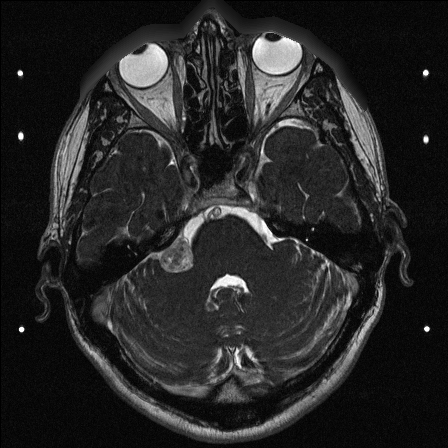
Axial MRI of the head at 1.5 T in a 55-year-old male patient, acquired for Gamma Knife radiosurgery planning. The patient's right is on the left of the image.
Slice 39 of 80, thin-slice T2-weighted CISS (1.5 mm spacing, numbered from below).
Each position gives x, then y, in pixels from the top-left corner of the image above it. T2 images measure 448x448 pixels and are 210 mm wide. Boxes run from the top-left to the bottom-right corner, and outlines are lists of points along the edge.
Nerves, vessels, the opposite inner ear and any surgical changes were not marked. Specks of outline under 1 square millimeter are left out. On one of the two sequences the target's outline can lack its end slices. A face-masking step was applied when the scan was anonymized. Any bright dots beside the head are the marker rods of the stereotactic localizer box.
There is a right-sided vestibular schwannoma, box {"x1": 160, "y1": 237, "x2": 194, "y2": 272}. Longest in-plane diameter 18 mm, perpendicular width 16 mm. Compared with the bright fluid it appears gray.
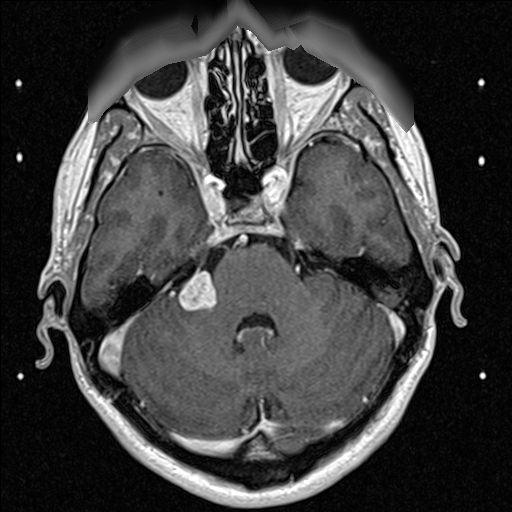
Contrast-enhanced T1-weighted 3D gradient-echo image at about the same level (slice 48 of 120).
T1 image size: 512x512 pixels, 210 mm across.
Schwannoma, box {"x1": 179, "y1": 271, "x2": 217, "y2": 310}. Longest in-plane diameter 18 mm, perpendicular width 15 mm. The lesion enhances fairly homogeneously.
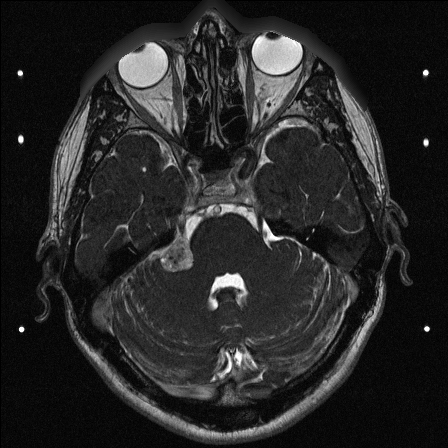
Thin-slice T2-weighted CISS, one slice higher (40/80).
Schwannoma, box {"x1": 161, "y1": 238, "x2": 193, "y2": 271}. Longest in-plane diameter 17 mm, perpendicular width 14 mm.
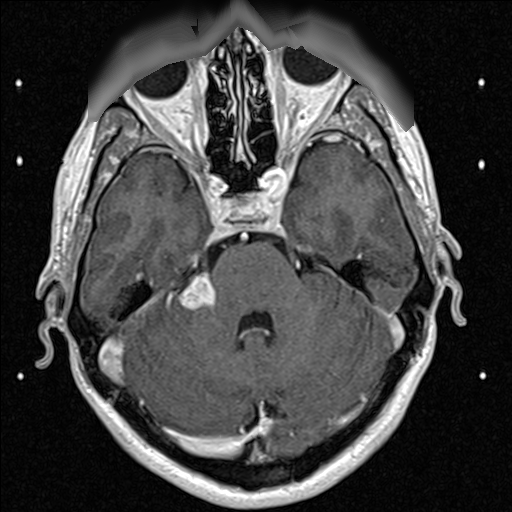
Contrast-enhanced T1-weighted 3D gradient-echo image at about the same level (slice 49 of 120).
Schwannoma, box {"x1": 179, "y1": 272, "x2": 215, "y2": 310}. Longest in-plane diameter 17 mm, perpendicular width 13 mm.
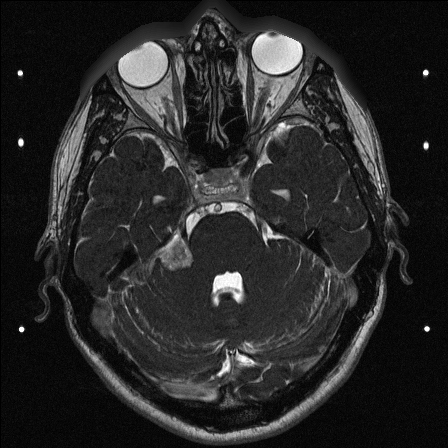
Thin-slice T2-weighted CISS, one slice higher (41/80).
Schwannoma, box {"x1": 163, "y1": 243, "x2": 192, "y2": 270}. Longest in-plane diameter 14 mm, perpendicular width 12 mm.
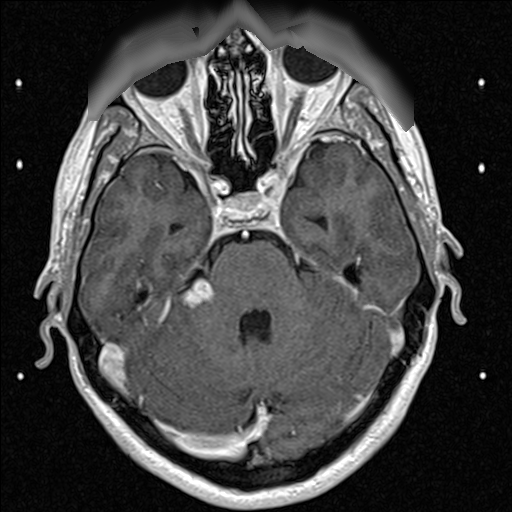
Contrast-enhanced T1-weighted 3D gradient-echo image at about the same level (slice 50 of 120).
Schwannoma, box {"x1": 184, "y1": 280, "x2": 214, "y2": 308}. Longest in-plane diameter 13 mm, perpendicular width 9.6 mm. It enhances strongly and fairly evenly.
These levels pass through the upper part of the tumor, which is 16 mm tall in all.